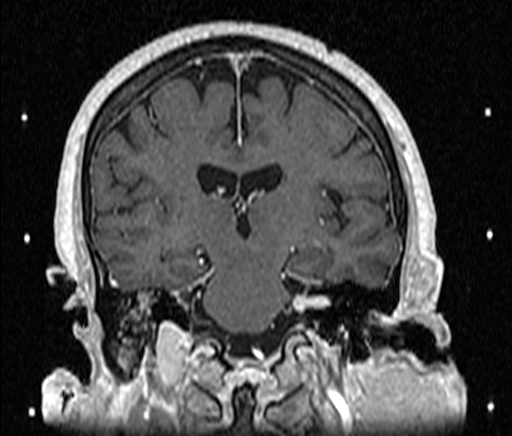
69-year-old man. Coronal views rebuilt from the axial 3D planning MRI (1.5 T), patient's right on the left.
Post-gadolinium T1-weighted, coronal plane.
Findings:
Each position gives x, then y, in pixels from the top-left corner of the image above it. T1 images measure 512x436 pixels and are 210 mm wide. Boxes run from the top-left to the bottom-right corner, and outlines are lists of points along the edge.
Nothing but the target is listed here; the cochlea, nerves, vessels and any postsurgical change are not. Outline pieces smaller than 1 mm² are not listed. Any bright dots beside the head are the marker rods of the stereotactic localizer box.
Left acoustic neuroma (vestibular schwannoma): box left=292, top=294, right=331, bottom=312. Transverse 16 mm, craniocaudal 7.4 mm in this plane. The lesion enhances fairly homogeneously.
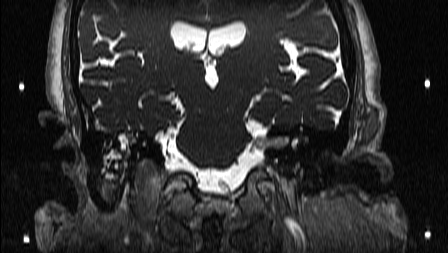
The same plane, thin-slice T2-weighted CISS.
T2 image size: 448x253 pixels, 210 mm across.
The tumor on this image: box left=254, top=136, right=288, bottom=151. Transverse 16 mm, craniocaudal 7 mm in this plane. Its signal is lower than that of CSF on this sequence.
IMPRESSION:
From the outlines on all axial T1 slices, the tumor spans 16 mm from side to side, 12 mm from front to back and 10 mm from bottom to top; its volume is 0.65 cm³.